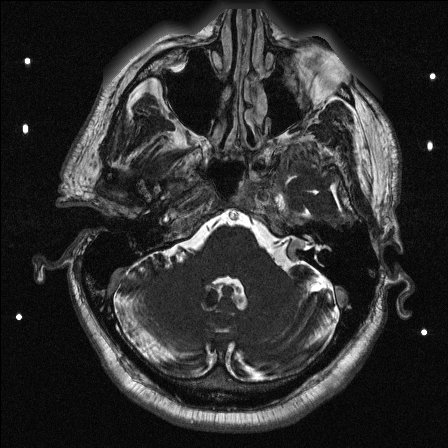
MRI through the posterior fossa, axial plane, 1.5 T. 54-year-old male patient; planning study for stereotactic radiosurgery. Anterior is up and the patient's left is on the viewer's right.
High-resolution T2-weighted (CISS) image, slice 25/80 from the bottom; slice spacing 1.5 mm.
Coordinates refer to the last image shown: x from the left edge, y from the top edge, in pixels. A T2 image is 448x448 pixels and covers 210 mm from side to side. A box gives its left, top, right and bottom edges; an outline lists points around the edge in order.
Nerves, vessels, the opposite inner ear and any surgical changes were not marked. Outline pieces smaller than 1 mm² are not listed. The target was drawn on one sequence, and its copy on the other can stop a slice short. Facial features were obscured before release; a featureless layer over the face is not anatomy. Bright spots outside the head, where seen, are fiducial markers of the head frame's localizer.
Acoustic neuroma (vestibular schwannoma) on the left, outline (305,242), (304,248), (297,249), (295,252), (297,258), (296,263), (285,264), (276,259), (275,255), (276,251), (289,243), (290,241), (298,239), (304,241). On this slice it is 15 mm along its longest axis and 10 mm across.
Cochlea on the left, box (x1=303 y1=235 x2=311 y2=239).
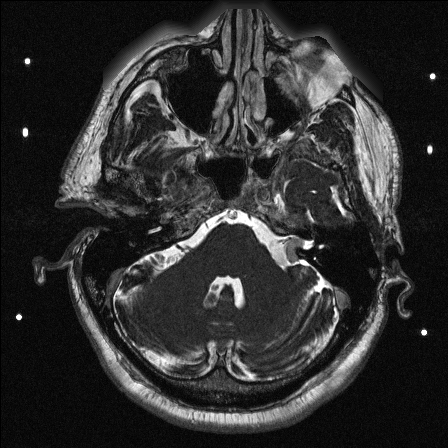
High-resolution T2-weighted (CISS), one slice higher (26/80).
The tumor on this image: outline (299,239), (300,243), (302,243), (302,245), (300,246), (295,250), (295,253), (296,260), (296,262), (290,265), (279,262), (273,254), (273,249), (276,245), (286,243), (292,239). On this slice it is 15 mm along its longest axis and 11 mm across.
These levels pass through the middle part of a left acoustic neuroma (vestibular schwannoma) that spans 16 mm from bottom to top.
At their closest over all slices, the outlines of the tumor and the cochlea are 1.5 mm apart.